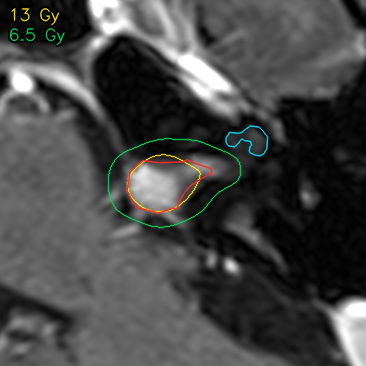
Gamma Knife treatment plan for a 54-year-old woman, shown on enlarged axial MRI (50 mm across). The patient's right is on the left of the image.
Contrast-enhanced T1-weighted 3D gradient-echo, lower part of the target.
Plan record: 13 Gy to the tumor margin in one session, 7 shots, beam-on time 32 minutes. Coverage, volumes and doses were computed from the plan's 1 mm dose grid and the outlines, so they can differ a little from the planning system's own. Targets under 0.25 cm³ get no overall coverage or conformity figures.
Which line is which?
Red: the target, a left vestibular schwannoma. Yellow: the 13 Gy prescription isodose line. Green: the 6.5 Gy line, half the prescription. The cyan line outlines the left cochlea. On this slice about 92% of the target is inside the prescription isodose. On this slice the 6.5 Gy line does not reach the cochlea.
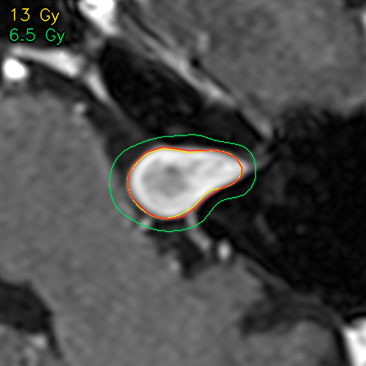
Level of the largest cross-section, contrast-enhanced T1-weighted 3D gradient-echo.
On this slice about 96% of the target is inside the prescription isodose.
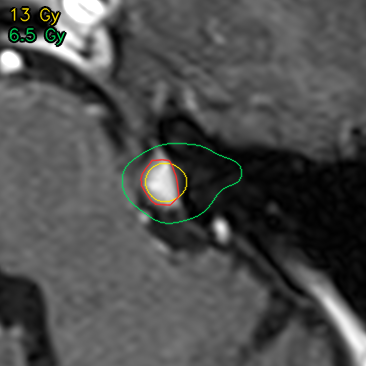
Contrast-enhanced T1-weighted 3D gradient-echo, upper part of the target.
On this slice about 80% of the target is inside the prescription isodose, and the rest lies outside it.
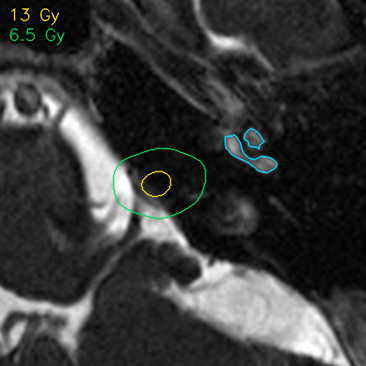
Cochlear level, thin-slice T2-weighted CISS.
On this slice the 6.5 Gy line does not reach the cochlea.
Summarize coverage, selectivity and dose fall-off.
Target 0.57 cm³; prescription isodose volume 0.56 cm³; coverage ~93%; selectivity ~0.93; Paddick conformity index ~0.87; gradient index ~2.7; maximum dose ~24 Gy (prescription at the 54% isodose).
Whole-cochlea dose: mean ~3 Gy, maximum ~5.9 Gy.